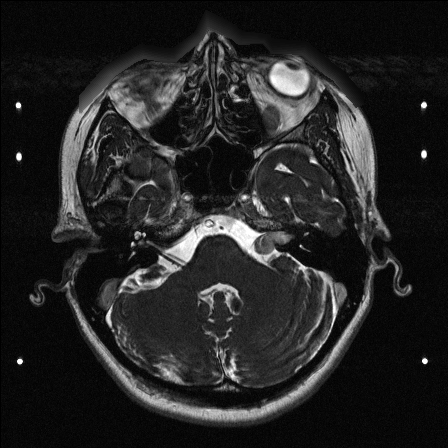
MRI through the posterior fossa, axial plane, 1.5 T. 53-year-old female patient; planning study for stereotactic radiosurgery. Anterior is up and the patient's left is on the viewer's right.
Thin-slice T2-weighted CISS, slice 26 of 80 (counted upward, 1.5 mm apart).
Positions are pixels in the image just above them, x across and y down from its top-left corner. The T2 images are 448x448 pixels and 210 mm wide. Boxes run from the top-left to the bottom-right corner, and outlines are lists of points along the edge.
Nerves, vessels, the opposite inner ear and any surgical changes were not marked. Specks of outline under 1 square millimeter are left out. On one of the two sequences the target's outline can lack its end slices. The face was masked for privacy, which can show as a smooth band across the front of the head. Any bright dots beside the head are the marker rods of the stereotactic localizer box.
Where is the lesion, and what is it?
On the patient's left side there is a vestibular schwannoma: box (x1=255 y1=232 x2=284 y2=255). On this slice it is 14 mm along its longest axis and 9.7 mm across. Its signal is lower than that of CSF on this sequence.
This level passes through the upper part of the tumor, which is 12 mm tall in all.